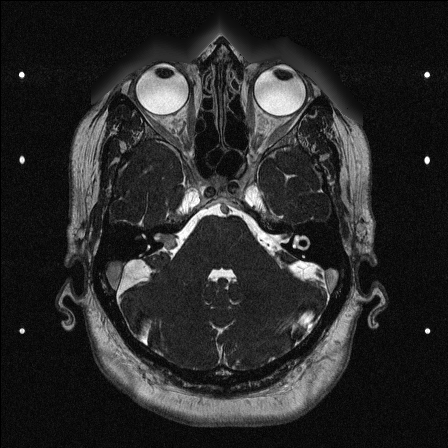
70-year-old woman. Axial 1.5 T MRI through the skull base and posterior fossa, done to plan Gamma Knife treatment; right side of the patient on the left.
CISS image, slice 33/80 from the bottom; slice spacing 1 mm.
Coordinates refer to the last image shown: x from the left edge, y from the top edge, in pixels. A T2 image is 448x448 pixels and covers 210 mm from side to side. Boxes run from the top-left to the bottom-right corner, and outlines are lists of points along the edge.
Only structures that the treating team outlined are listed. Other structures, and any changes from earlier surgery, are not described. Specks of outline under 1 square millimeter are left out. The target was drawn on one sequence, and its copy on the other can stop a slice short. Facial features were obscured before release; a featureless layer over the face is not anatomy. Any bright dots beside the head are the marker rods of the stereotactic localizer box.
On the patient's right side there is a vestibular schwannoma: outline (174 248), (169 250), (165 248), (162 243), (158 241), (160 234), (172 234), (175 236), (176 244). On this slice it is 9.1 mm along its longest axis and 7.4 mm across. Compared with the bright fluid it appears gray.
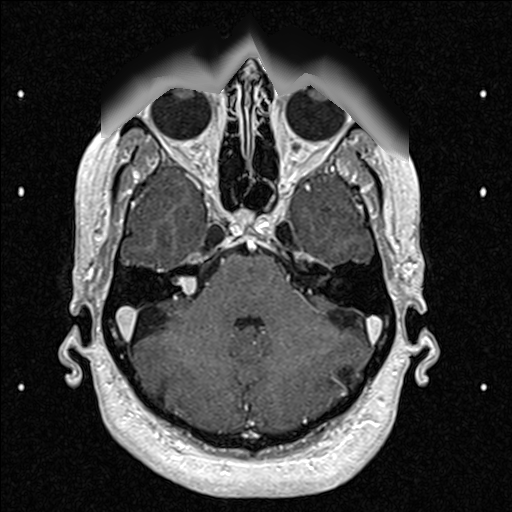
Nearly the same level, contrast-enhanced T1-weighted, slice 49/160.
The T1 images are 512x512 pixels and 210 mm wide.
Tumor: outline (195 292), (191 295), (188 295), (184 292), (181 286), (176 285), (179 277), (193 277), (196 279), (197 288). On this slice it is 9.1 mm along its longest axis and 7.4 mm across. It enhances strongly and fairly evenly.
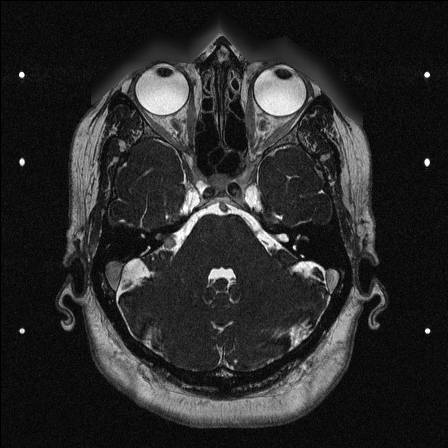
CISS, one slice higher (34/80).
Tumor: outline (173 248), (167 249), (165 248), (163 244), (162 235), (172 235), (174 236), (175 240), (175 244). On this slice it is 7.7 mm along its longest axis and 6.8 mm across.
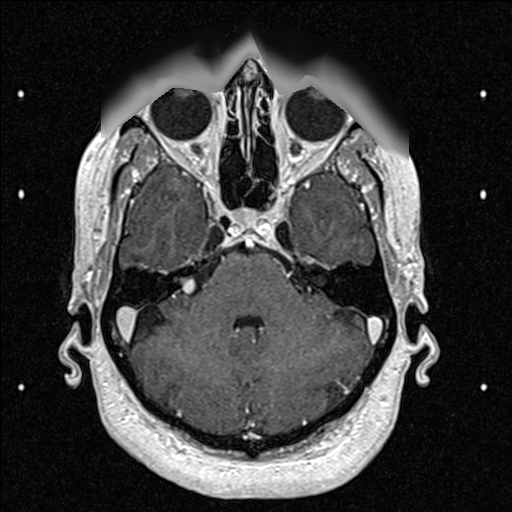
Nearly the same level, contrast-enhanced T1-weighted, slice 50/160.
Tumor: outline (193 292), (191 294), (184 293), (180 280), (181 278), (192 278), (194 279), (196 283), (195 289). On this slice it is 7.6 mm along its longest axis and 6.7 mm across. The lesion enhances.
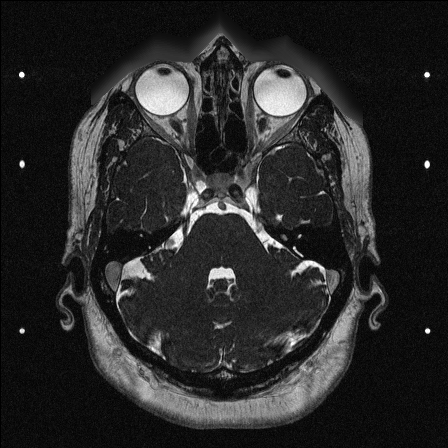
CISS, one slice higher (35/80).
Tumor: box {"x1": 165, "y1": 239, "x2": 173, "y2": 248}. On this slice it is 4.4 mm along its longest axis and 3.9 mm across.
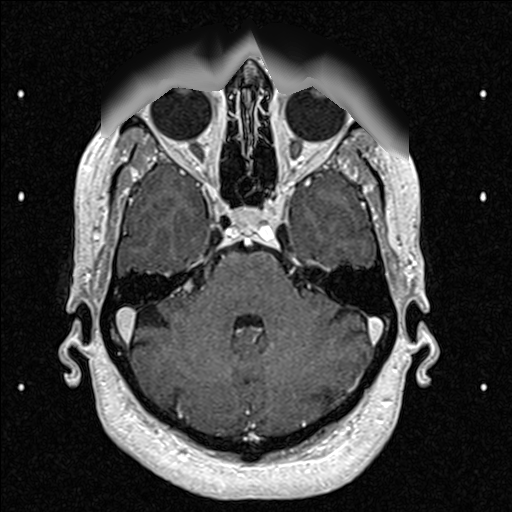
Nearly the same level, contrast-enhanced T1-weighted, slice 51/160.
Tumor: box {"x1": 184, "y1": 282, "x2": 193, "y2": 292}. On this slice it is 4.2 mm along its longest axis and 4 mm across. This is the highest slice with a tumor outline.
These levels pass through the upper part of a right vestibular schwannoma that spans 6 mm from bottom to top.